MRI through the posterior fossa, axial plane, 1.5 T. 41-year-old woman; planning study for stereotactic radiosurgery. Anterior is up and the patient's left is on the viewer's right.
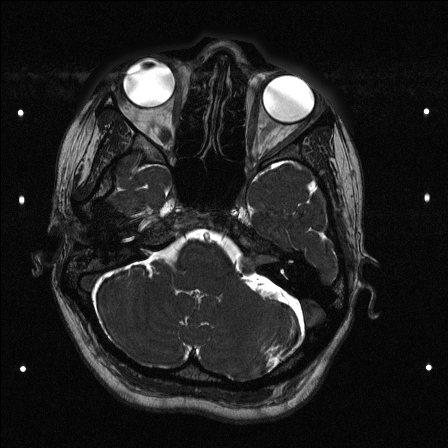
Heavily T2-weighted 3D CISS image, slice 16/80 from the bottom; slice spacing 1.5 mm.
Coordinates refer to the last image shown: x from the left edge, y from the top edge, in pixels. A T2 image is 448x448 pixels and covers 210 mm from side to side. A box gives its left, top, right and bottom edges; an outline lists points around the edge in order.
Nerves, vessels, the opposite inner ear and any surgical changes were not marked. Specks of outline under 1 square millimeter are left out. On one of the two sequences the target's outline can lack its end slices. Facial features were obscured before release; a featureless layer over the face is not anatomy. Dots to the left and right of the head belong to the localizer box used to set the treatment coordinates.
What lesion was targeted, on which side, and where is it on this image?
Left acoustic neuroma (vestibular schwannoma): outline (272, 260), (271, 263), (255, 267), (255, 272), (251, 276), (246, 276), (241, 274), (239, 271), (239, 262), (243, 258), (265, 255). It measures 16 x 9.2 mm on this slice (longest diameter and the width at right angles to it). Compared with the bright fluid it appears gray.
This level passes through the lower part of the tumor, which is 10 mm tall in all.